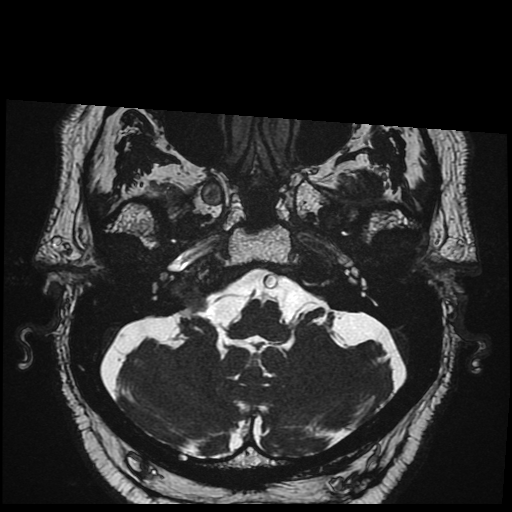
Routine MRI of the internal auditory meatuses and cerebellopontine angles, axial plane, 1.5 T, male patient. The patient's left is on the viewer's right.
Slice 23 of 72, heavily T2-weighted 3D FIESTA (0.5 mm spacing, numbered from below).
FINDINGS:
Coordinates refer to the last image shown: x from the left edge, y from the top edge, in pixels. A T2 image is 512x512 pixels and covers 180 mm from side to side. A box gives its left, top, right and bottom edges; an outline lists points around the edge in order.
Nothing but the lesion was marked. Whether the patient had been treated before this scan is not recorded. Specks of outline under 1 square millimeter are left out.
Acoustic neuroma (vestibular schwannoma) on the right, box left=171, top=283, right=207, bottom=313. It measures 16 x 8.2 mm on this slice (longest diameter and the width at right angles to it). Compared with the bright fluid it appears gray.
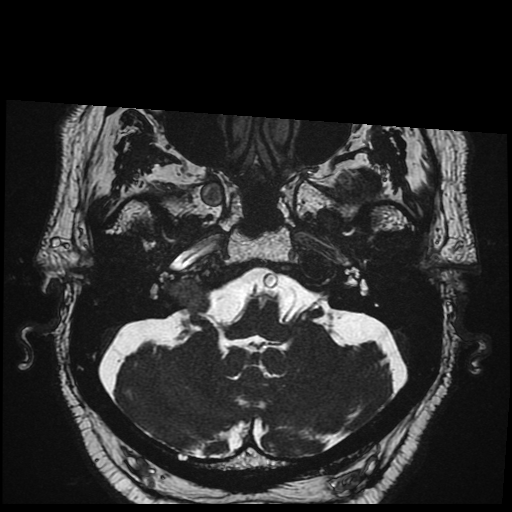
Slice 25 of 72.
The tumor on this image: box left=164, top=278, right=209, bottom=315. It measures 18 x 12 mm on this slice (longest diameter and the width at right angles to it). Compared with the bright fluid it appears gray.
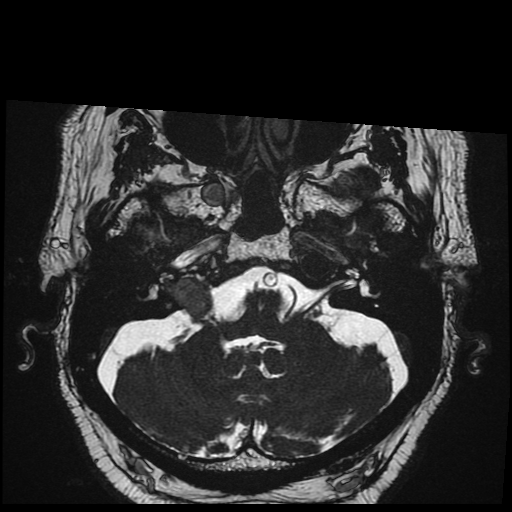
Slice 27 of 72.
The tumor on this image: box left=163, top=277, right=213, bottom=319. It measures 20 x 14 mm on this slice (longest diameter and the width at right angles to it). Its signal is lower than that of CSF on this sequence.
Summary:
These levels pass through the lower part of the tumor, which is 12 mm tall in all.